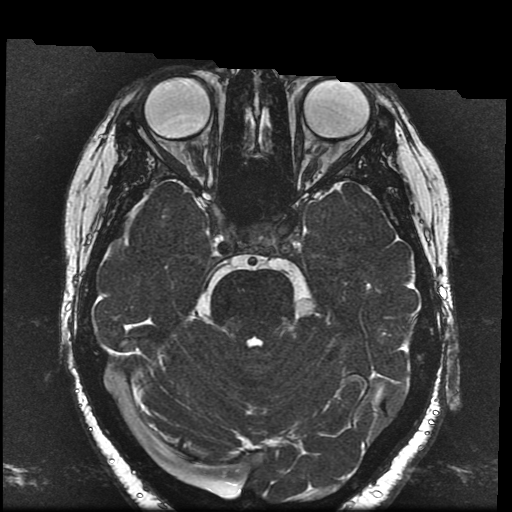
Routine clinical MRI of the inner ear region (axial, 1.5 T), female patient; right side of the patient on the left.
Slice 50 of 64, FIESTA (0.5 mm spacing, numbered from below).
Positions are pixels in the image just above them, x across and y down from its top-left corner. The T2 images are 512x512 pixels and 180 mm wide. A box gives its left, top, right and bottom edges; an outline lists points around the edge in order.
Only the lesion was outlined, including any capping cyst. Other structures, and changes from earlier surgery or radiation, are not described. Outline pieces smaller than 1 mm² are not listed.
Left vestibular schwannoma: box {"x1": 295, "y1": 299, "x2": 316, "y2": 318}. Longest in-plane diameter 7.8 mm, perpendicular width 6.7 mm.
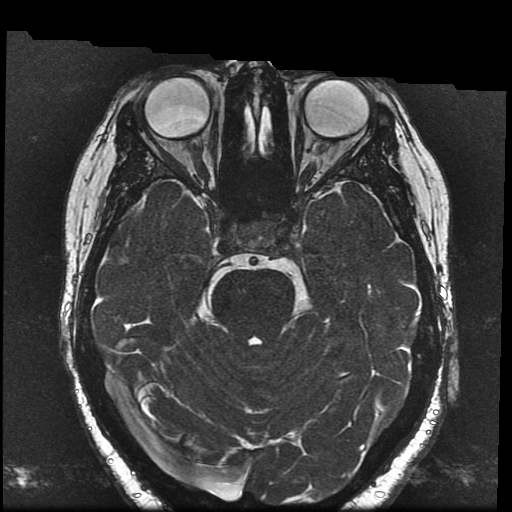
Slice 52 of 64, 1 mm higher.
Tumor: box {"x1": 299, "y1": 299, "x2": 311, "y2": 312}. Longest in-plane diameter 5.3 mm, perpendicular width 4.8 mm.
These levels pass through the upper part of a left vestibular schwannoma that spans 23 mm from bottom to top.